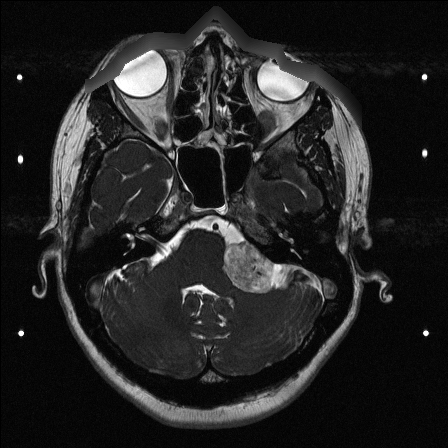
Axial MRI of the head at 1.5 T in a 48-year-old woman, acquired for Gamma Knife radiosurgery planning. The patient's right is on the left of the image.
Slice 38 of 80, CISS (1.5 mm spacing, numbered from below).
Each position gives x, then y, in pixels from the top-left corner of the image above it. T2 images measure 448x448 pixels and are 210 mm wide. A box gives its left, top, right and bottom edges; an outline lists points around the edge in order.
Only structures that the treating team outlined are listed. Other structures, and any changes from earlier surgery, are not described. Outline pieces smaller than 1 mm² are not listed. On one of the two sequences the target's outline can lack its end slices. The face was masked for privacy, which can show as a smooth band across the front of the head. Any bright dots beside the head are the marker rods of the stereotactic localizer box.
On the patient's left side there is a vestibular schwannoma (acoustic neuroma): box {"left": 224, "top": 242, "right": 272, "bottom": 294}. Longest in-plane diameter 29 mm, perpendicular width 20 mm. Compared with the bright fluid it appears gray.
Cochlea on the left, 2 parts, box {"left": 287, "top": 238, "right": 293, "bottom": 244}; box {"left": 279, "top": 233, "right": 283, "bottom": 238}.
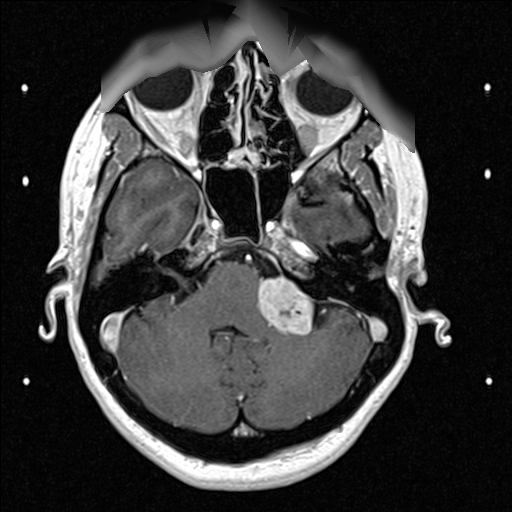
T1-weighted with contrast image at about the same level (slice 41 of 120).
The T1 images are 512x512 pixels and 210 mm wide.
Schwannoma, box {"left": 258, "top": 277, "right": 313, "bottom": 335}. Longest in-plane diameter 29 mm, perpendicular width 19 mm. It is bright after contrast.
Cochlea on the left, 2 parts, box {"left": 330, "top": 272, "right": 337, "bottom": 278}; box {"left": 322, "top": 267, "right": 327, "bottom": 272}.
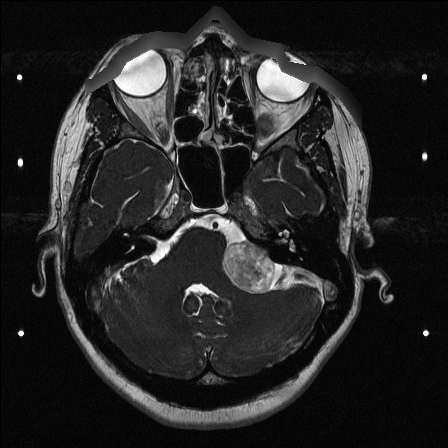
Slice 39 of 80, CISS.
Schwannoma, box {"left": 223, "top": 241, "right": 274, "bottom": 294}. Longest in-plane diameter 28 mm, perpendicular width 22 mm. Compared with the bright fluid it appears gray.
Cochlea on the left, box {"left": 279, "top": 230, "right": 290, "bottom": 238}.
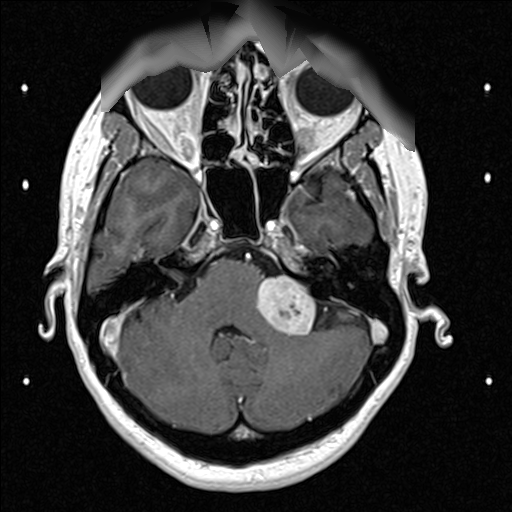
T1-weighted with contrast image at about the same level (slice 42 of 120).
Schwannoma, box {"left": 258, "top": 275, "right": 315, "bottom": 336}. Longest in-plane diameter 29 mm, perpendicular width 21 mm.
Cochlea on the left, box {"left": 321, "top": 263, "right": 331, "bottom": 272}.
The tumor is at its widest on T1 slice 42: 29 x 21 mm. Over all slices it is 26 mm tall, with a volume of 6.2 cm³.
At their closest over all slices, the outlines of the tumor and the cochlea are 6.2 mm apart.